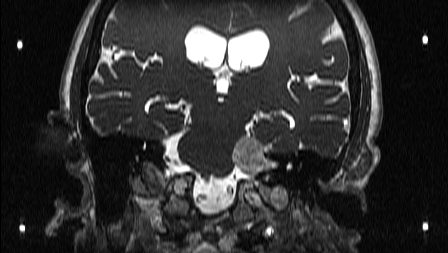
Stereotactic planning MRI (1.5 T), 66-year-old woman, reformatted in the coronal plane from axial slices. Superior is up; the patient's left is on the viewer's right.
Thin-slice T2-weighted CISS, coronal plane 1 of 3, front to back.
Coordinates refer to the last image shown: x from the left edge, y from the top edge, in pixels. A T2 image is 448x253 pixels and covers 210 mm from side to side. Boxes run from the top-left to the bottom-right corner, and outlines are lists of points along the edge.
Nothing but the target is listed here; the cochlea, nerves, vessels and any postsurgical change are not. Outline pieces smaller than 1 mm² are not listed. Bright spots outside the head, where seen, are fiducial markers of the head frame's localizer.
On the patient's left side there is a vestibular schwannoma: box x1=232, y1=137, x2=274, y2=177. Transverse 20 mm, craniocaudal 19 mm in this plane. Its signal is lower than that of CSF on this sequence.
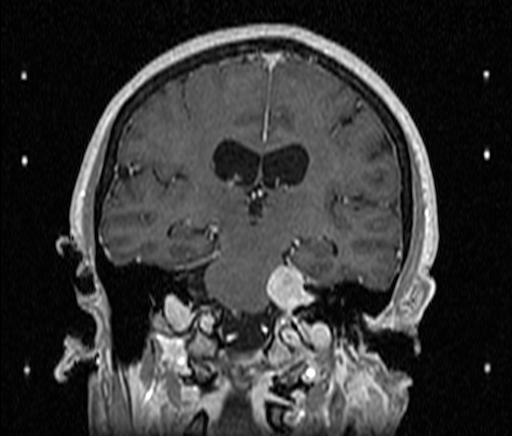
T1-weighted with contrast, same coronal plane.
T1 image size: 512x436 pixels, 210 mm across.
Schwannoma, box x1=267, y1=266, x2=314, y2=311. Transverse 19 mm, craniocaudal 18 mm in this plane. The lesion enhances fairly homogeneously.
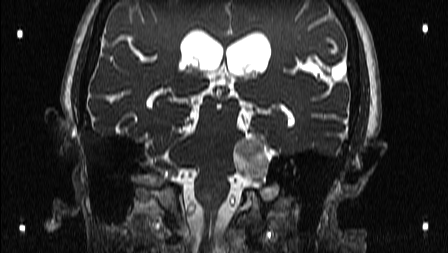
Thin-slice T2-weighted CISS, coronal plane 2 of 3, front to back.
Schwannoma, box x1=232, y1=137, x2=269, y2=181. Transverse 17 mm, craniocaudal 21 mm in this plane. Its signal is lower than that of CSF on this sequence.
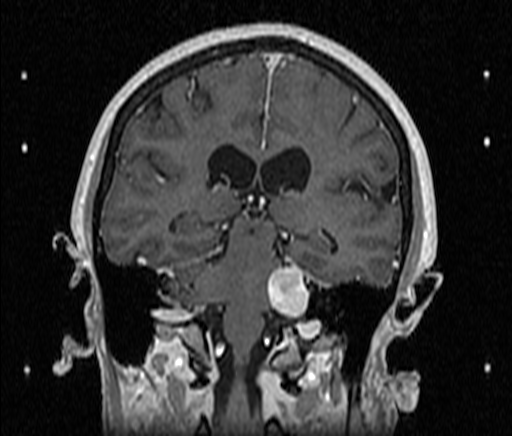
T1-weighted with contrast, same coronal plane.
Schwannoma, box x1=267, y1=266, x2=309, y2=317. Transverse 17 mm, craniocaudal 21 mm in this plane.
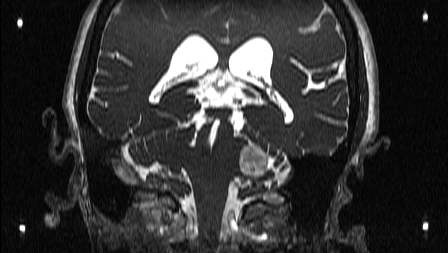
Thin-slice T2-weighted CISS, coronal plane 3 of 3, front to back.
Schwannoma, box x1=238, y1=143, x2=269, y2=178. Transverse 15 mm, craniocaudal 16 mm in this plane.
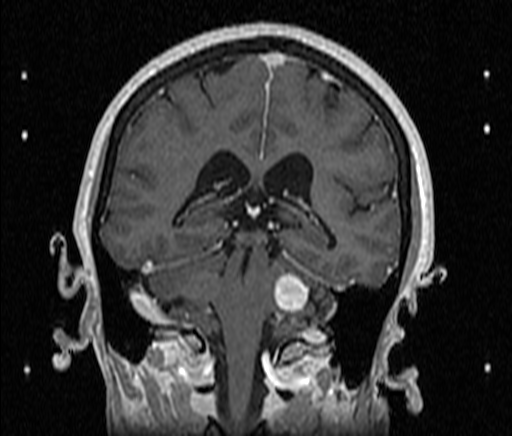
T1-weighted with contrast, same coronal plane.
Schwannoma, box x1=274, y1=273, x2=309, y2=313. Transverse 14 mm, craniocaudal 16 mm in this plane.
From the outlines on all axial T1 slices, the tumor spans 20 mm from side to side, 21 mm from front to back and 21 mm from bottom to top; its volume is 3.9 cm³.